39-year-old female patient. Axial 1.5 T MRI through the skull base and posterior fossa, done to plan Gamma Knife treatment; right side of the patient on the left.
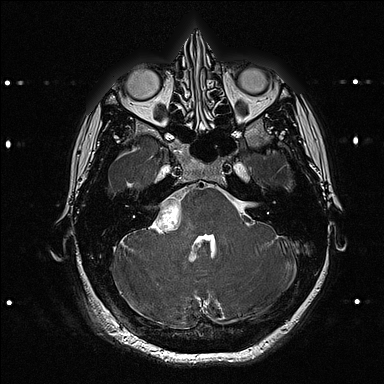
Slice 20 of 40, high-resolution T2-weighted (1.5 mm spacing, numbered from below).
Findings:
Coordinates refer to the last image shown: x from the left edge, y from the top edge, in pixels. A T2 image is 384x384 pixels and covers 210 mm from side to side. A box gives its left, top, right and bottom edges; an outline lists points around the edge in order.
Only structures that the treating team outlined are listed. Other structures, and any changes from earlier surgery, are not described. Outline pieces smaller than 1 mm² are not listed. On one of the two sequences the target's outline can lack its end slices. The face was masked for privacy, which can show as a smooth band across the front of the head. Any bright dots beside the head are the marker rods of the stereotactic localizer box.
Right vestibular schwannoma: outline [175, 198], [181, 202], [182, 205], [180, 224], [175, 229], [165, 233], [162, 231], [156, 222], [156, 218], [160, 210], [160, 203], [165, 199]. Longest in-plane diameter 20 mm, perpendicular width 14 mm.
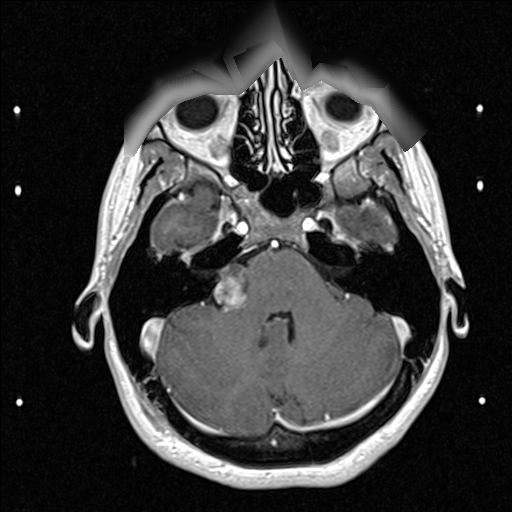
Contrast-enhanced T1-weighted 3D gradient-echo image at about the same level (slice 39 of 120).
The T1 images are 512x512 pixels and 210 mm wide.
Tumor: outline [235, 263], [243, 265], [249, 272], [249, 279], [245, 289], [246, 300], [239, 308], [231, 311], [226, 311], [215, 298], [214, 290], [221, 279], [218, 271], [219, 269]. Longest in-plane diameter 20 mm, perpendicular width 14 mm. It enhances unevenly, with darker areas inside.
IMPRESSION:
Right vestibular schwannoma, 20 x 14 mm at its widest on T1, 27 mm craniocaudally; volume 3.3 cm³.